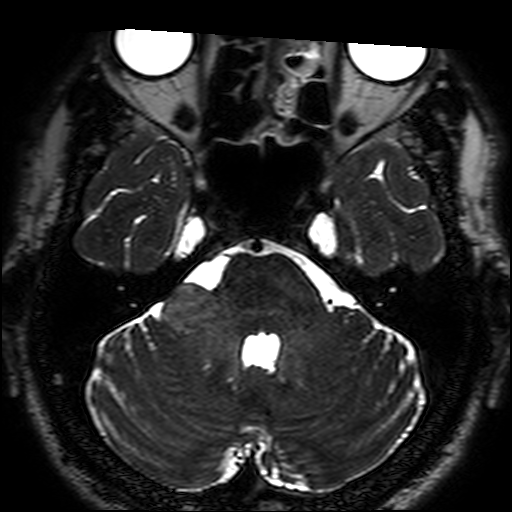
Routine MRI of the internal auditory meatuses and cerebellopontine angles, axial plane, 3 T, man. The patient's left is on the viewer's right.
Slice 46 of 75, heavily T2-weighted (0.5 mm spacing, numbered from below).
Findings:
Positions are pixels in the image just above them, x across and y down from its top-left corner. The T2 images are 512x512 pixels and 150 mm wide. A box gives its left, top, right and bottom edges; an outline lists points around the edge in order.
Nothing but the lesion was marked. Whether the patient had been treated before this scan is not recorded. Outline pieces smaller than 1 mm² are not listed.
On the patient's right side there is an acoustic neuroma (vestibular schwannoma): box (x1=163 y1=283 x2=219 y2=334). On this slice it is 17 mm along its longest axis and 15 mm across. It is darker than the cerebrospinal fluid.
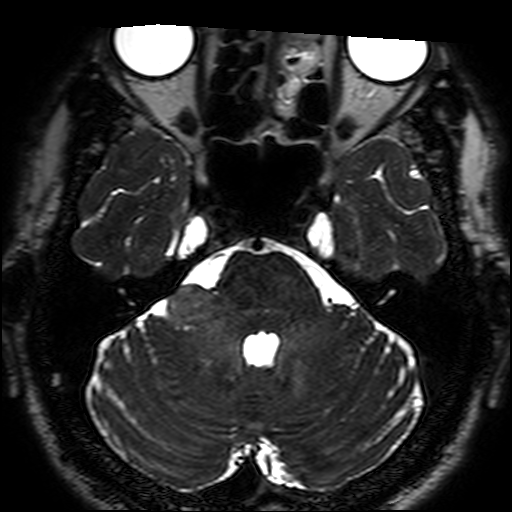
1 mm higher: slice 48/75.
The tumor on this image: box (x1=168 y1=284 x2=223 y2=323). On this slice it is 16 mm along its longest axis and 12 mm across. It is darker than the cerebrospinal fluid.
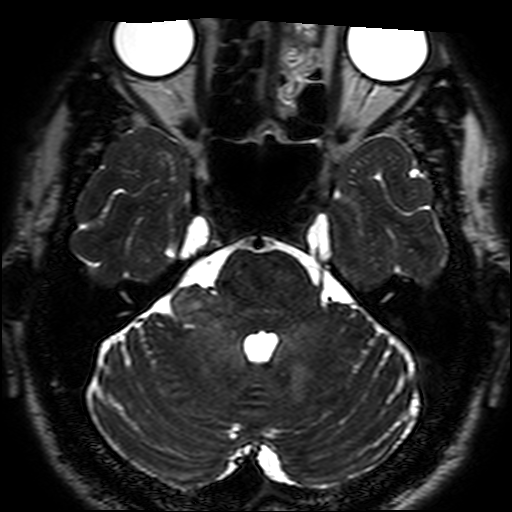
1 mm higher: slice 50/75.
The tumor on this image: box (x1=173 y1=285 x2=217 y2=324). On this slice it is 14 mm along its longest axis and 12 mm across. It is darker than the cerebrospinal fluid.
IMPRESSION:
These levels pass through the upper part of a right acoustic neuroma (vestibular schwannoma) that spans 16 mm from bottom to top.